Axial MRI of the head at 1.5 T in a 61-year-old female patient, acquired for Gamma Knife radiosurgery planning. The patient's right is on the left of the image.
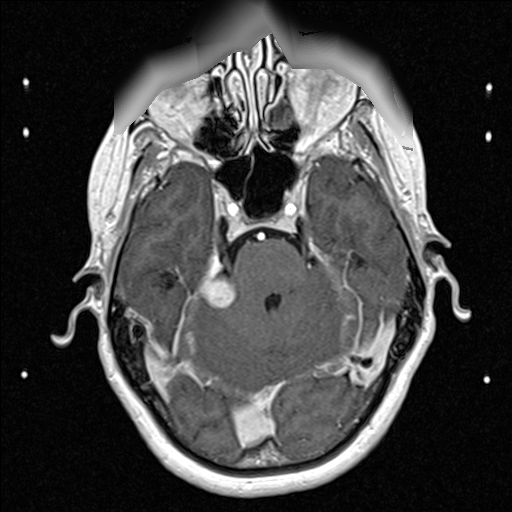
Contrast-enhanced T1-weighted, slice 38 of 120 (counted upward, 1.5 mm apart).
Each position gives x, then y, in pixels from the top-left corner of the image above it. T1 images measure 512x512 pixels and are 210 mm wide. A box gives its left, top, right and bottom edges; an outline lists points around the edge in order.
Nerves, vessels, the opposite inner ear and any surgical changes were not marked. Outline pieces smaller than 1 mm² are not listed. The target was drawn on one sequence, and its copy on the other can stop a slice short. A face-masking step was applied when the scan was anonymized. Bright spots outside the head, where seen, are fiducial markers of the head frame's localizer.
Right vestibular schwannoma: outline (206,282), (211,279), (217,279), (225,281), (232,287), (234,292), (234,298), (228,306), (223,308), (211,304), (201,293), (202,287). It measures 14 x 11 mm on this slice (longest diameter and the width at right angles to it). The lesion enhances fairly homogeneously.
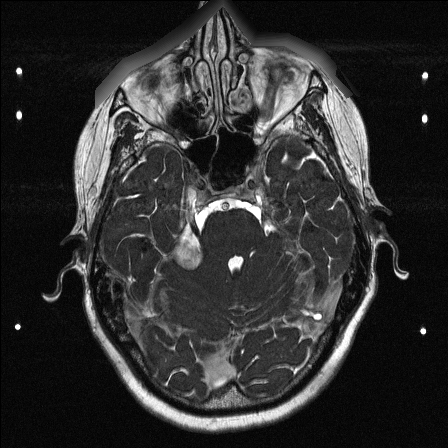
The matching thin-slice T2-weighted CISS slice (32 of 80).
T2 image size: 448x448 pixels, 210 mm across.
Schwannoma, outline (201,260), (196,266), (192,268), (186,266), (182,264), (175,255), (175,251), (178,246), (182,244), (193,245), (199,251), (202,256). It measures 13 x 10 mm on this slice (longest diameter and the width at right angles to it). It is darker than the cerebrospinal fluid.
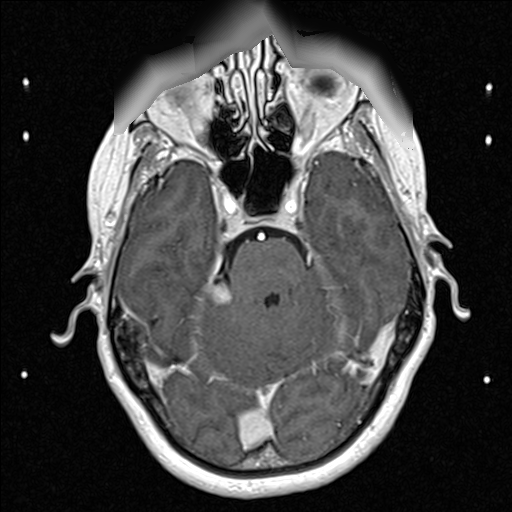
Slice 39 of 120, contrast-enhanced T1-weighted.
Schwannoma, outline (217,302), (214,297), (214,297), (213,291), (214,288), (217,286), (226,288), (231,297), (229,301), (224,303). It measures 8.1 x 6.5 mm on this slice (longest diameter and the width at right angles to it). It enhances and is brighter than brain. This slice clips the upper edge of the tumor.
These levels pass through the upper part of the tumor, which is 20 mm tall in all.